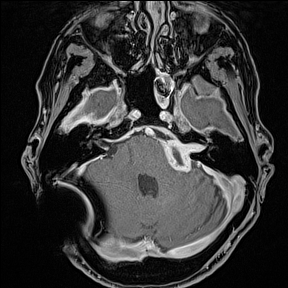
Routine MRI of the internal auditory meatuses and cerebellopontine angles, axial plane, 3 T, female patient. The patient's left is on the viewer's right.
Slice 23 of 44, contrast-enhanced T1-weighted (1 mm spacing, numbered from below).
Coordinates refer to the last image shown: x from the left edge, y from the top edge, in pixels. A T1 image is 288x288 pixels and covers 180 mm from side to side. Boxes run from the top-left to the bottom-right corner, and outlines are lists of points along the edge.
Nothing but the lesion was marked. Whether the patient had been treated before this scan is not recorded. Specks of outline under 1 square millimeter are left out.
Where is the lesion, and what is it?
Left vestibular schwannoma (acoustic neuroma): box {"x1": 161, "y1": 140, "x2": 206, "y2": 173}. Longest in-plane diameter 28 mm, perpendicular width 20 mm. The enhancement is patchy, and part of the lesion stays darker.
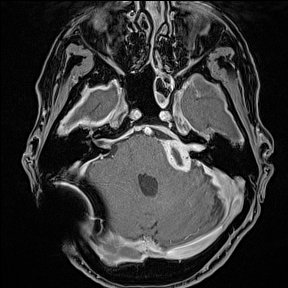
Slice 24 of 44.
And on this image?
Tumor: box {"x1": 160, "y1": 139, "x2": 205, "y2": 172}. Longest in-plane diameter 29 mm, perpendicular width 20 mm. It enhances unevenly, with darker areas inside.
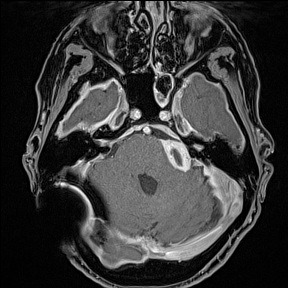
Slice 25 of 44.
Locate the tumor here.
Tumor: 2 parts, box {"x1": 160, "y1": 139, "x2": 192, "y2": 172}; box {"x1": 194, "y1": 144, "x2": 204, "y2": 151}. Enhancement is heterogeneous, with some poorly enhancing parts.
Left vestibular schwannoma (acoustic neuroma), 29 x 20 mm at its widest on T1, 24 mm craniocaudally; volume 4.4 cm³.